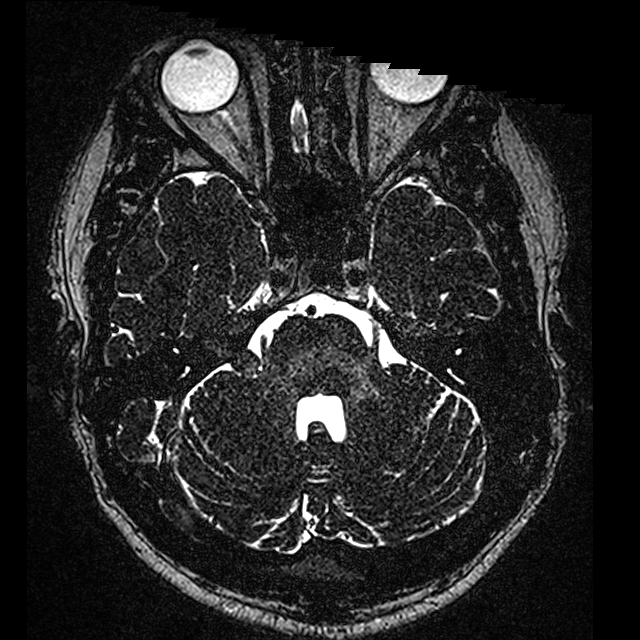
Axial MRI of the internal auditory canals at 1.5 T in a male patient, from routine clinical care. The patient's right is on the left of the image.
Slice 44 of 72, high-resolution T2-weighted (SPACE) (0.6 mm spacing, numbered from below).
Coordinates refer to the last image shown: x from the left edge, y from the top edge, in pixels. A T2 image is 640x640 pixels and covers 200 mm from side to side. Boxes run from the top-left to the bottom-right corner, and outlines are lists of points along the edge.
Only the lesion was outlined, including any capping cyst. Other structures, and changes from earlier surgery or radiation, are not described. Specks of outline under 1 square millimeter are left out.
There is a right-sided vestibular schwannoma (acoustic neuroma), outline [204,340], [205,349], [214,353], [217,357], [222,359], [224,363], [229,365], [231,369], [238,371], [243,377], [253,377], [259,370], [260,359], [259,355], [255,351], [234,348], [227,345], [220,345], [211,340]. Longest in-plane diameter 20 mm, perpendicular width 8.9 mm. Its signal is lower than that of CSF on this sequence.
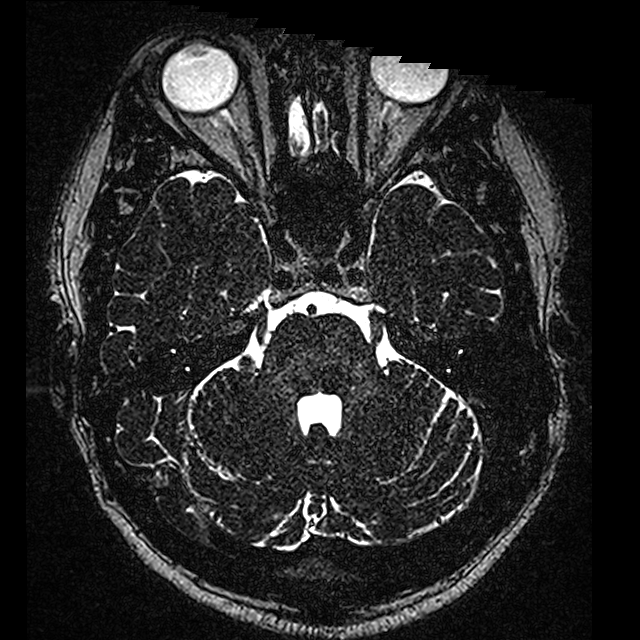
1.2 mm higher: slice 46/72.
The tumor on this image: box {"left": 240, "top": 356, "right": 254, "bottom": 369}. Longest in-plane diameter 5.3 mm, perpendicular width 4.8 mm. This slice clips the upper edge of the tumor.
These levels pass through the upper part of a right vestibular schwannoma (acoustic neuroma) that spans 11 mm from bottom to top.